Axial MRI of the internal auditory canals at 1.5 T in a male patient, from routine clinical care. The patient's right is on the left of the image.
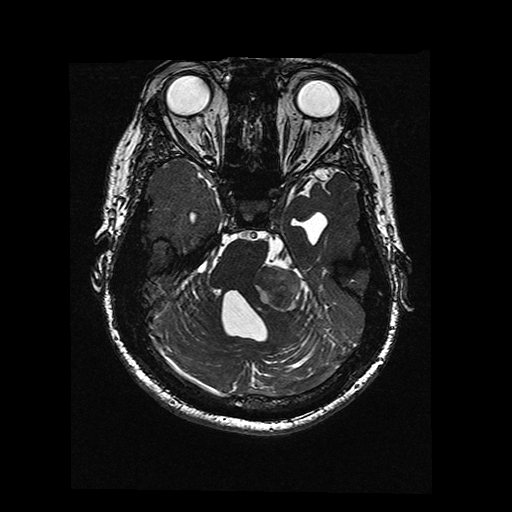
Slice 86 of 144, FIESTA (0.4 mm spacing, numbered from below).
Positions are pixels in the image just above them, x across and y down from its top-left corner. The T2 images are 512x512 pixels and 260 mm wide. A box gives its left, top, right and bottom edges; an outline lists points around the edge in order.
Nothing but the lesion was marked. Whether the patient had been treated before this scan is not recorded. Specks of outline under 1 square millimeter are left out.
There is a left-sided vestibular schwannoma (acoustic neuroma), outline [261, 266], [254, 276], [254, 286], [260, 301], [264, 305], [281, 313], [289, 313], [298, 306], [301, 297], [298, 274], [294, 269], [284, 269], [281, 266]. Longest in-plane diameter 28 mm, perpendicular width 24 mm. Its signal is lower than that of CSF on this sequence.
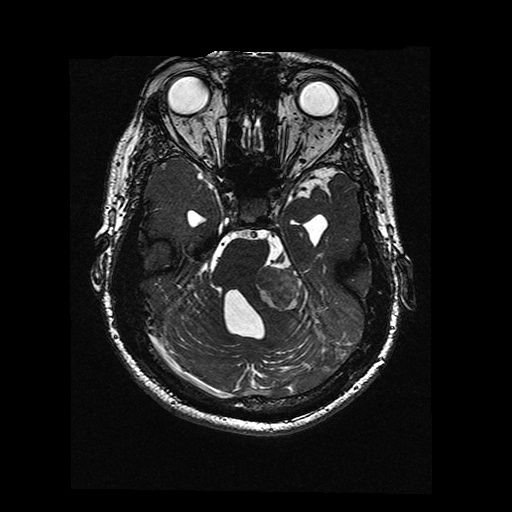
1.2 mm higher: slice 89/144.
Tumor: outline [262, 265], [256, 272], [255, 279], [258, 295], [269, 307], [281, 312], [292, 310], [300, 303], [304, 293], [303, 283], [298, 278], [297, 272], [292, 266], [279, 269], [271, 265]. Longest in-plane diameter 27 mm, perpendicular width 23 mm. It is darker than the cerebrospinal fluid.
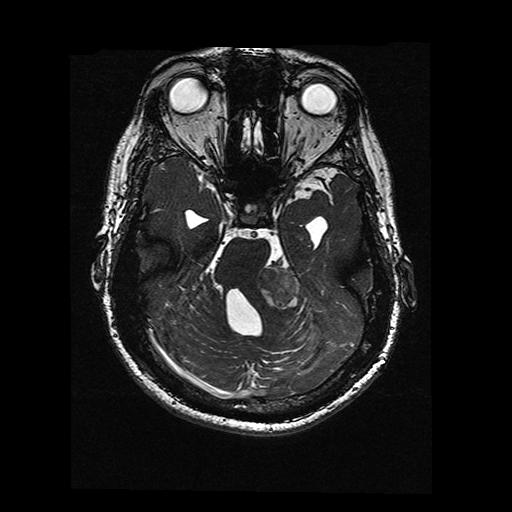
1.2 mm higher: slice 92/144.
Tumor: outline [261, 267], [258, 271], [256, 283], [267, 304], [277, 311], [289, 311], [295, 308], [300, 297], [301, 285], [294, 273], [277, 266]. Longest in-plane diameter 27 mm, perpendicular width 20 mm.
These levels pass through the upper part of a left vestibular schwannoma (acoustic neuroma) that spans 32 mm from bottom to top.